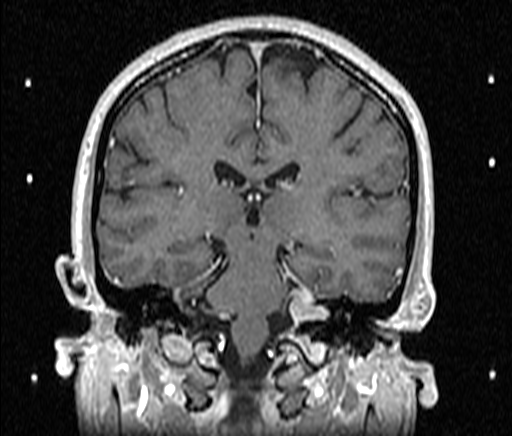
51-year-old woman. Coronal views rebuilt from the axial 3D planning MRI (1.5 T), patient's right on the left.
Post-gadolinium T1-weighted, coronal plane.
Findings:
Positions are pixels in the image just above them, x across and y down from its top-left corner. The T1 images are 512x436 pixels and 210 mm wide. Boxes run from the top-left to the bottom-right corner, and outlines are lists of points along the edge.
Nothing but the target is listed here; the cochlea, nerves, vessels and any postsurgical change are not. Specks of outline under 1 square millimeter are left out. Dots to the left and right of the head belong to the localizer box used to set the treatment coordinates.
On the patient's left side there is a vestibular schwannoma (acoustic neuroma): box {"left": 290, "top": 288, "right": 329, "bottom": 323}. It measures 16 mm from side to side and 14 mm from top to bottom in this plane. Enhancement is strong and mostly uniform.
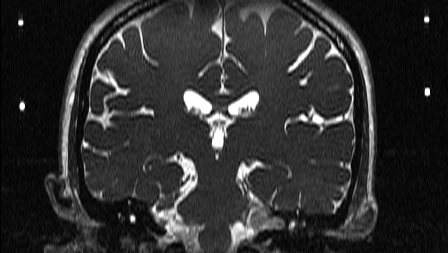
Heavily T2-weighted 3D CISS, same coronal plane.
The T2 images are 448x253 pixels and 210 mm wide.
The tumor on this image: box {"left": 250, "top": 202, "right": 284, "bottom": 233}. It measures 16 mm from side to side and 15 mm from top to bottom in this plane. It is darker than the cerebrospinal fluid.
Impression:
From the outlines on all axial T1 slices, the tumor spans 17 mm from side to side, 13 mm from front to back and 15 mm from bottom to top; its volume is 1.2 cm³.